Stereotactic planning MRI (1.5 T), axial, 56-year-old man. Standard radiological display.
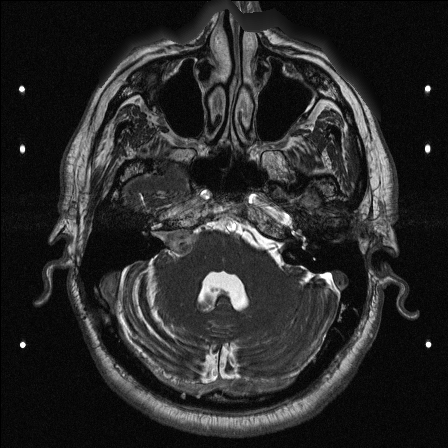
Slice 18 of 80, thin-slice T2-weighted CISS (1.5 mm spacing, numbered from below).
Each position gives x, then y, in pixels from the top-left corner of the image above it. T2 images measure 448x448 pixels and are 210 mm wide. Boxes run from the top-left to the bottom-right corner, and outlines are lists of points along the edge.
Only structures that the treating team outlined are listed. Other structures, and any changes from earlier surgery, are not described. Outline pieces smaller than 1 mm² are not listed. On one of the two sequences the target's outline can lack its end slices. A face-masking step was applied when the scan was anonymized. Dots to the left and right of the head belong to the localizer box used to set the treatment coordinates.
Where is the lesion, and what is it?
There is a right-sided acoustic neuroma (vestibular schwannoma), outline (195 238), (193 247), (189 253), (185 255), (181 255), (174 252), (166 245), (161 234), (166 232), (177 229), (190 230), (190 231), (195 234). On this slice it is 16 mm along its longest axis and 12 mm across. It is darker than the cerebrospinal fluid.
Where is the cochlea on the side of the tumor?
Cochlea on the right, box {"x1": 143, "y1": 231, "x2": 147, "y2": 235}.
This level passes through the middle part of the tumor, which is 14 mm tall in all.
At their closest over all slices, the outlines of the tumor and the cochlea are 4.9 mm apart.